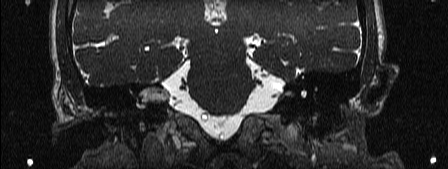
58-year-old male patient. Coronal views rebuilt from the axial 3D planning MRI (1.5 T), patient's right on the left.
CISS, coronal plane.
Findings:
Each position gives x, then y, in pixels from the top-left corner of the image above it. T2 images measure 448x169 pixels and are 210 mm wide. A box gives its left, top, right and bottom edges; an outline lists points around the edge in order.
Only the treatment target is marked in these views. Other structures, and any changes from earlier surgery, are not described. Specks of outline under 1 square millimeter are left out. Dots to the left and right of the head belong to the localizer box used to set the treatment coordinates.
There is a right-sided vestibular schwannoma, box (x1=144 y1=87 x2=170 y2=104). Transverse 12 mm, craniocaudal 8 mm in this plane. Compared with the bright fluid it appears gray.
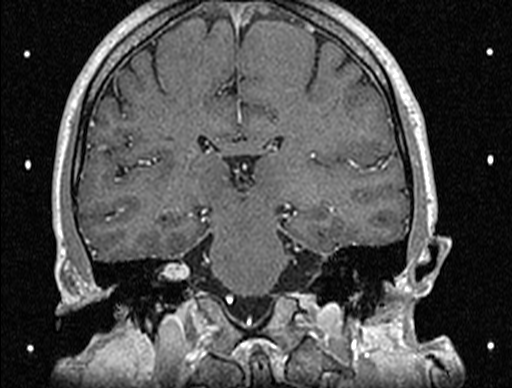
The same plane, T1-weighted with contrast.
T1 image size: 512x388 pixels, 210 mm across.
Tumor: box (x1=161 y1=263 x2=190 y2=282). Transverse 12 mm, craniocaudal 7.8 mm in this plane. It is bright after contrast.
IMPRESSION:
From the outlines on all axial T1 slices, the tumor spans 12 mm from side to side, 9.1 mm from front to back and 8 mm from bottom to top; its volume is 0.38 cm³.